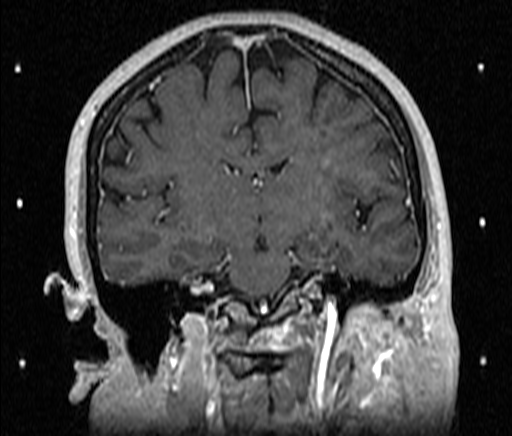
Stereotactic planning MRI (1.5 T), 54-year-old woman, reformatted in the coronal plane from axial slices. Superior is up; the patient's left is on the viewer's right.
T1-weighted with contrast, coronal plane.
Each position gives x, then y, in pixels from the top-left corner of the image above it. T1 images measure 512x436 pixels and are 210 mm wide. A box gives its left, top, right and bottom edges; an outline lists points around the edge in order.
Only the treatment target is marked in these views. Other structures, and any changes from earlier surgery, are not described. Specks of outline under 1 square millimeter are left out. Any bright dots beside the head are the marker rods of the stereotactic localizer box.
Right acoustic neuroma (vestibular schwannoma): box x1=191, y1=281, x2=214, y2=295. Transverse 9.4 mm, craniocaudal 5.7 mm in this plane. The lesion enhances.
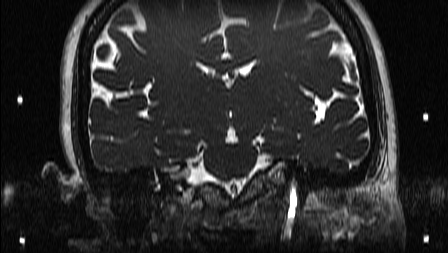
Thin-slice T2-weighted CISS, same coronal plane.
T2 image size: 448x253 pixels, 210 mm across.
Schwannoma, box x1=170, y1=168, x2=190, y2=180. Transverse 9.4 mm, craniocaudal 5.6 mm in this plane. Compared with the bright fluid it appears gray.
Overall extent on T1: 14 mm transverse, 10 mm anteroposterior, 7.5 mm craniocaudal. Volume 0.25 cm³.